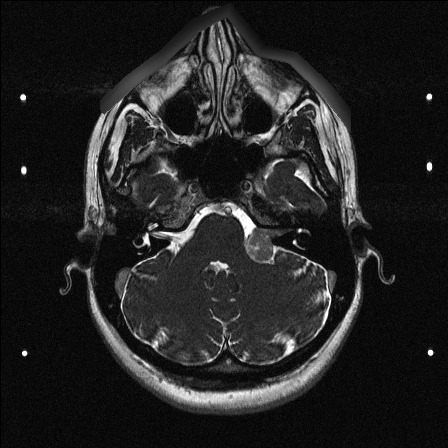
MRI through the posterior fossa, axial plane, 1.5 T. 29-year-old female patient; planning study for stereotactic radiosurgery. Anterior is up and the patient's left is on the viewer's right.
CISS, slice 32 of 80 (counted upward, 1.5 mm apart).
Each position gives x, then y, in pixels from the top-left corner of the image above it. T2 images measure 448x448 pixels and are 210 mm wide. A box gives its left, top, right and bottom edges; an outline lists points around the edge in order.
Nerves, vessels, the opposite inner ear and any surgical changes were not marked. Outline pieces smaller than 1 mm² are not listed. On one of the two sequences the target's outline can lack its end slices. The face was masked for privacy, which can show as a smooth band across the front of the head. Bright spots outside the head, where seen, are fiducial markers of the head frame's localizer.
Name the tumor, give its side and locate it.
There is a left-sided vestibular schwannoma, outline (x=254, y=262), (x=261, y=263), (x=271, y=258), (x=273, y=254), (x=273, y=247), (x=270, y=237), (x=273, y=235), (x=273, y=232), (x=256, y=227), (x=249, y=237), (x=246, y=244), (x=246, y=249), (x=250, y=258). On this slice it is 17 mm along its longest axis and 14 mm across. Compared with the bright fluid it appears gray.
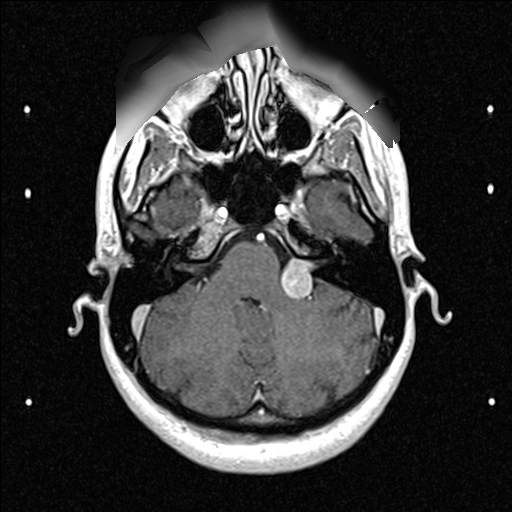
Nearly the same level, contrast-enhanced T1-weighted 3D gradient-echo, slice 33/120.
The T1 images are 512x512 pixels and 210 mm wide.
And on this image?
Schwannoma, outline (x=289, y=297), (x=286, y=294), (x=281, y=283), (x=282, y=274), (x=293, y=258), (x=312, y=264), (x=312, y=267), (x=309, y=269), (x=312, y=281), (x=312, y=289), (x=309, y=295), (x=299, y=300). On this slice it is 17 mm along its longest axis and 14 mm across. It enhances strongly and fairly evenly.
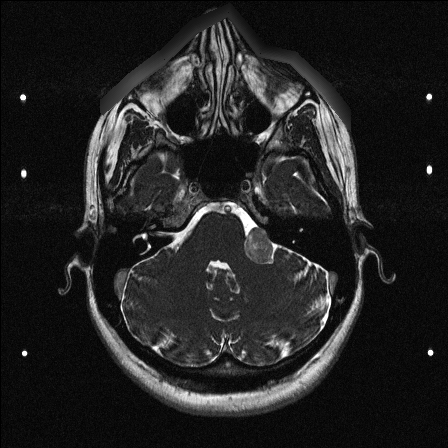
CISS, one slice higher (33/80).
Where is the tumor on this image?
Schwannoma, outline (x=266, y=263), (x=260, y=264), (x=254, y=262), (x=247, y=257), (x=244, y=250), (x=246, y=240), (x=252, y=229), (x=257, y=227), (x=266, y=232), (x=267, y=236), (x=272, y=242), (x=271, y=257). On this slice it is 18 mm along its longest axis and 13 mm across. Its signal is lower than that of CSF on this sequence.
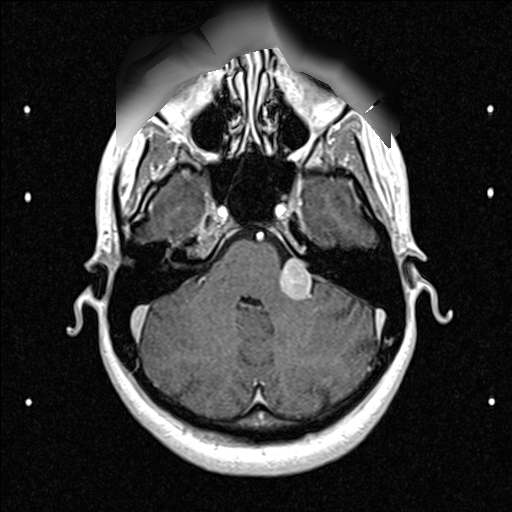
Nearly the same level, contrast-enhanced T1-weighted 3D gradient-echo, slice 34/120.
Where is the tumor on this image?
Schwannoma, outline (x=298, y=300), (x=292, y=299), (x=283, y=292), (x=279, y=283), (x=281, y=273), (x=288, y=260), (x=294, y=258), (x=304, y=263), (x=305, y=269), (x=311, y=275), (x=310, y=293), (x=304, y=299). On this slice it is 18 mm along its longest axis and 13 mm across. The lesion enhances fairly homogeneously.
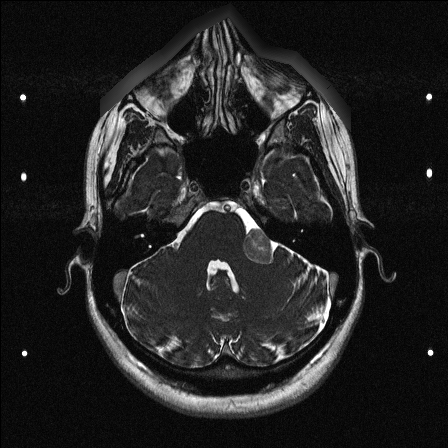
CISS, one slice higher (34/80).
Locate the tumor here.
Schwannoma, outline (x=269, y=263), (x=256, y=263), (x=248, y=258), (x=243, y=250), (x=244, y=241), (x=251, y=230), (x=261, y=230), (x=269, y=239), (x=272, y=255). On this slice it is 18 mm along its longest axis and 13 mm across.
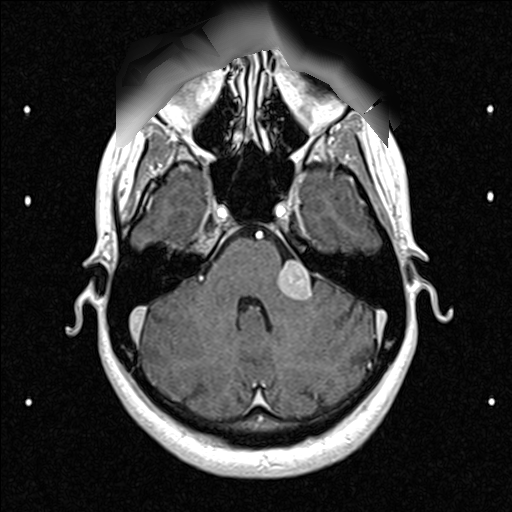
Nearly the same level, contrast-enhanced T1-weighted 3D gradient-echo, slice 35/120.
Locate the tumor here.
Schwannoma, outline (x=308, y=299), (x=293, y=299), (x=283, y=293), (x=277, y=284), (x=279, y=274), (x=287, y=261), (x=299, y=262), (x=307, y=271), (x=311, y=290). On this slice it is 18 mm along its longest axis and 13 mm across. Enhancement is strong and mostly uniform.
The tumor is at its widest on T1 slice 35: 18 x 13 mm. Over all slices it is 20 mm tall, with a volume of 2.0 cm³.